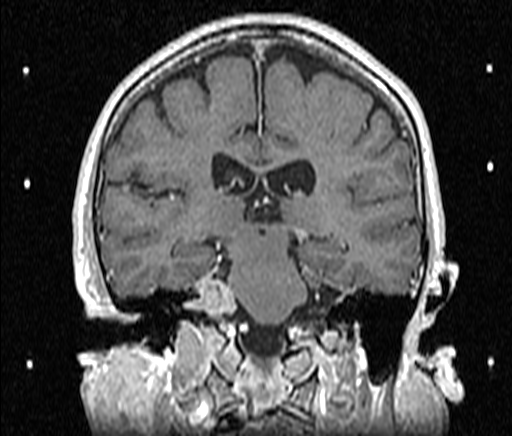
77-year-old woman. Coronal views rebuilt from the axial 3D planning MRI (1.5 T), patient's right on the left.
Coronal view 1/3 (anterior first), T1-weighted with contrast.
Findings:
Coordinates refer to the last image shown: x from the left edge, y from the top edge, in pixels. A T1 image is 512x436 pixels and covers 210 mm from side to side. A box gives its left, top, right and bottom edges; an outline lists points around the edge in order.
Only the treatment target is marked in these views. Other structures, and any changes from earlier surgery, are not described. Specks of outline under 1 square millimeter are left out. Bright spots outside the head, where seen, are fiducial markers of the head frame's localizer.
Vestibular schwannoma on the right, box left=184, top=280, right=236, bottom=313. Transverse 21 mm, craniocaudal 14 mm in this plane. It enhances and is brighter than brain.
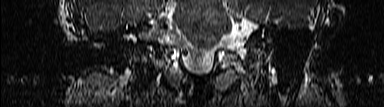
The same plane, thin-slice T2-weighted TSE.
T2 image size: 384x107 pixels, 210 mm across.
Schwannoma, box left=140, top=17, right=179, bottom=42. Transverse 21 mm, craniocaudal 14 mm in this plane.
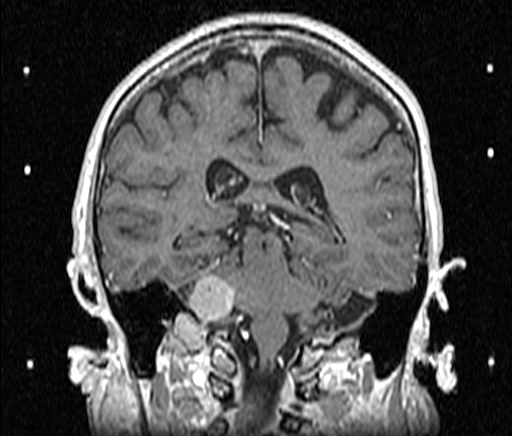
Coronal view 2/3 (anterior first), T1-weighted with contrast.
Schwannoma, box left=190, top=277, right=235, bottom=320. Transverse 18 mm, craniocaudal 18 mm in this plane. The lesion enhances fairly homogeneously.
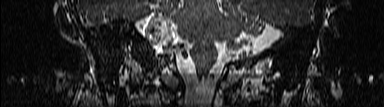
The same plane, thin-slice T2-weighted TSE.
Schwannoma, box left=144, top=15, right=178, bottom=48. Transverse 19 mm, craniocaudal 18 mm in this plane.
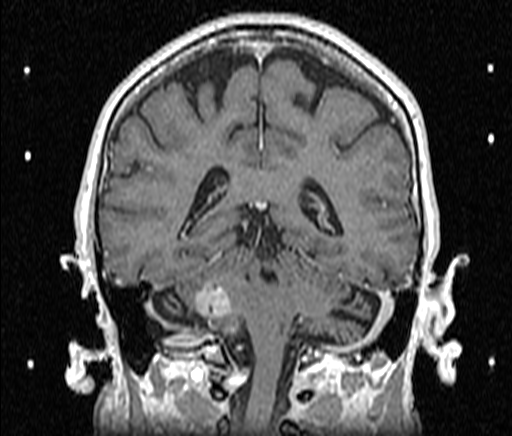
Coronal view 3/3 (anterior first), T1-weighted with contrast.
Schwannoma, box left=196, top=280, right=231, bottom=316. Transverse 14 mm, craniocaudal 15 mm in this plane. The lesion enhances.
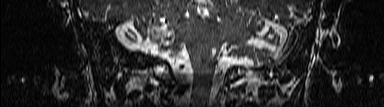
The same plane, thin-slice T2-weighted TSE.
Schwannoma, box left=149, top=18, right=175, bottom=45. Transverse 14 mm, craniocaudal 15 mm in this plane.
IMPRESSION:
Overall extent on T1: 23 mm transverse, 23 mm anteroposterior, 18 mm craniocaudal. Volume 3.6 cm³.